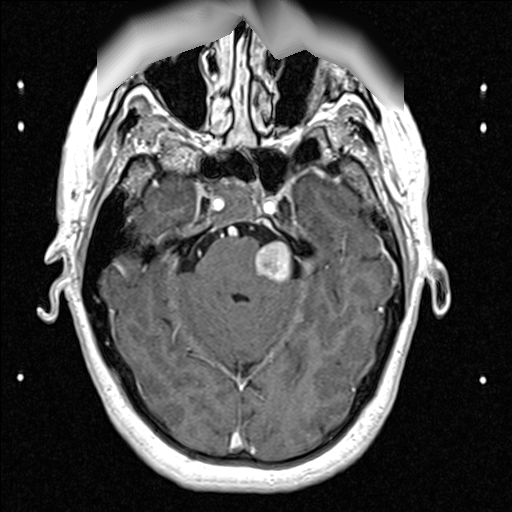
69-year-old woman. Axial 1.5 T MRI through the skull base and posterior fossa, done to plan Gamma Knife treatment; right side of the patient on the left.
T1-weighted with contrast, slice 40 of 120 (counted upward, 1.5 mm apart).
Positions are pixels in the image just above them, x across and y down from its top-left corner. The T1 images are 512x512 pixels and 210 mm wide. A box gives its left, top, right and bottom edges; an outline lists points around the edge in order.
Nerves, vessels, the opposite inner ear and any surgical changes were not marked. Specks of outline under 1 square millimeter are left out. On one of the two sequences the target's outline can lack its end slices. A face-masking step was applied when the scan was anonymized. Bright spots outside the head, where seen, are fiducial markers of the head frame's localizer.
There is a left-sided vestibular schwannoma (acoustic neuroma), box (x1=255 y1=242 x2=291 y2=284). It measures 18 x 15 mm on this slice (longest diameter and the width at right angles to it). It is bright after contrast.
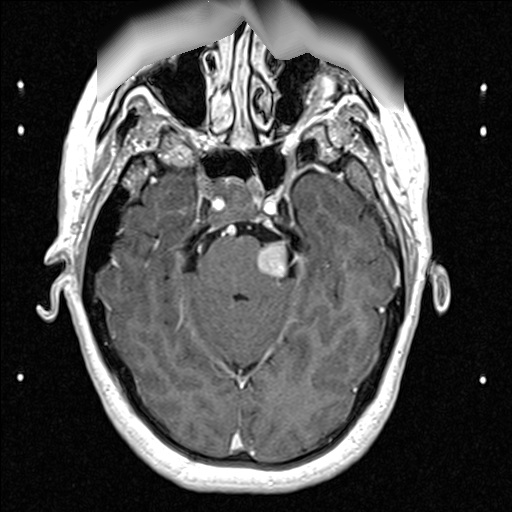
T1-weighted with contrast, one slice higher (41/120).
Tumor: box (x1=257 y1=244 x2=287 y2=278). It measures 15 x 15 mm on this slice (longest diameter and the width at right angles to it). It enhances strongly and fairly evenly.
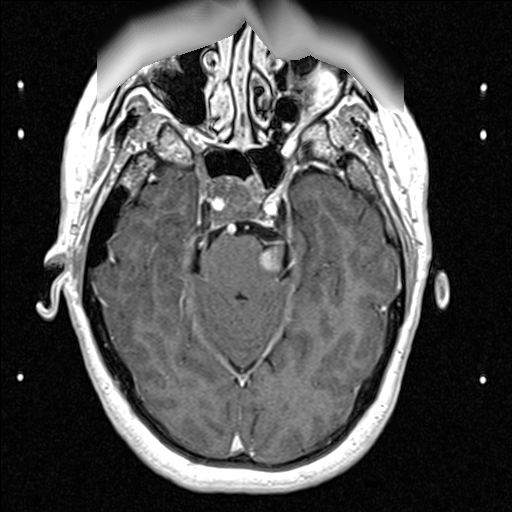
T1-weighted with contrast, one slice higher (42/120).
Tumor: box (x1=259 y1=249 x2=280 y2=272). It measures 10 x 8.6 mm on this slice (longest diameter and the width at right angles to it).
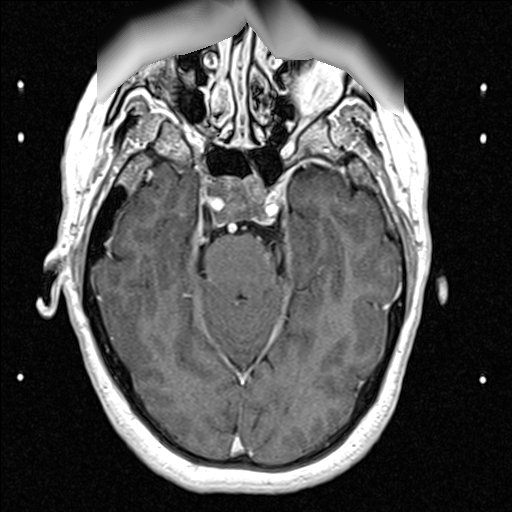
T1-weighted with contrast, one slice higher (43/120).
Tumor: box (x1=263 y1=253 x2=270 y2=264). It measures 4.6 x 2.9 mm on this slice (longest diameter and the width at right angles to it). The tumor's outline ends on this slice.
These levels pass through the upper part of the tumor, which is 21 mm tall in all.